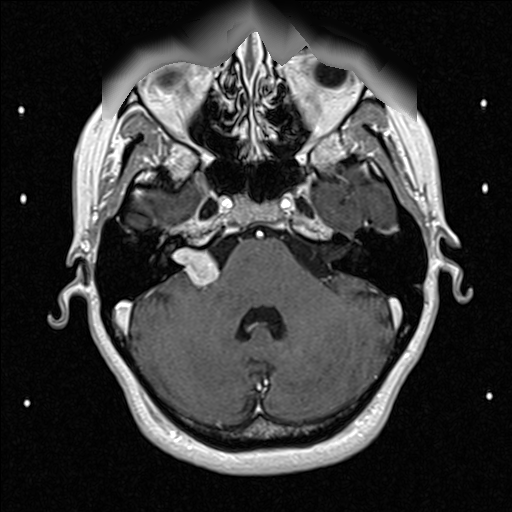
Axial MRI of the head at 1.5 T in a 39-year-old female patient, acquired for Gamma Knife radiosurgery planning. The patient's right is on the left of the image.
Post-gadolinium T1-weighted image, slice 46/120 from the bottom; slice spacing 1.5 mm.
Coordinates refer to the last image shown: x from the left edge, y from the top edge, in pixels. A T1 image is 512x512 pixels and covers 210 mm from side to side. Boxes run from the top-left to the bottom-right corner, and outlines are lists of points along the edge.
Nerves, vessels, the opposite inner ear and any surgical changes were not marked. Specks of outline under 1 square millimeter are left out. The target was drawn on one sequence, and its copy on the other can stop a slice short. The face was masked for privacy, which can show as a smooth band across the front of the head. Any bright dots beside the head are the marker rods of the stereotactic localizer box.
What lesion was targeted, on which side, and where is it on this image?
Right vestibular schwannoma: box {"x1": 172, "y1": 248, "x2": 219, "y2": 287}. On this slice it is 21 mm along its longest axis and 14 mm across. The lesion enhances fairly homogeneously.
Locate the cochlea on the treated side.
Right cochlea: box {"x1": 164, "y1": 244, "x2": 175, "y2": 252}.
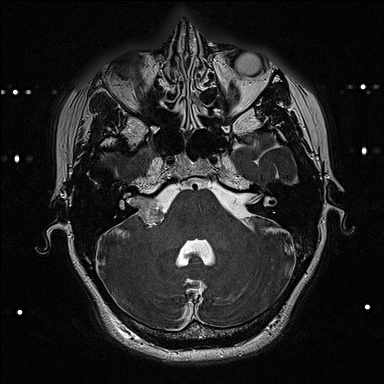
The matching high-resolution T2-weighted slice (19 of 40).
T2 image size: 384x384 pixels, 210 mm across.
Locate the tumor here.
Tumor: box {"x1": 129, "y1": 195, "x2": 164, "y2": 224}. On this slice it is 21 mm along its longest axis and 14 mm across. It is darker than the cerebrospinal fluid.
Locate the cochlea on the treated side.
Right cochlea: box {"x1": 123, "y1": 193, "x2": 131, "y2": 198}.
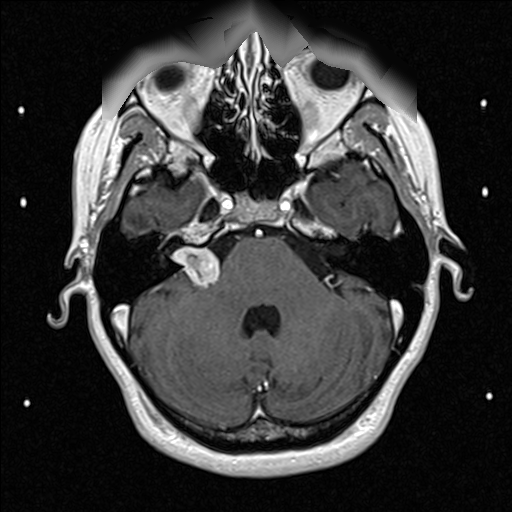
Next slice up, post-gadolinium T1-weighted (47 of 120).
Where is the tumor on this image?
Tumor: box {"x1": 171, "y1": 247, "x2": 220, "y2": 286}. On this slice it is 21 mm along its longest axis and 15 mm across. It enhances and is brighter than brain.
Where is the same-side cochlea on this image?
Right cochlea: box {"x1": 167, "y1": 246, "x2": 172, "y2": 249}.
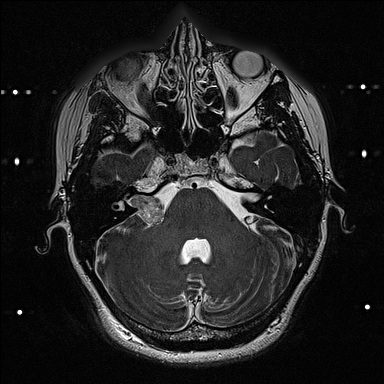
The matching high-resolution T2-weighted slice (20 of 40).
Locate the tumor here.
Tumor: box {"x1": 129, "y1": 195, "x2": 165, "y2": 223}. On this slice it is 21 mm along its longest axis and 15 mm across.
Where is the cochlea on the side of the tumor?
Right cochlea: box {"x1": 125, "y1": 194, "x2": 129, "y2": 196}.
Right vestibular schwannoma, 21 x 15 mm at its widest on T1, 15 mm craniocaudally; volume 1.7 cm³.
At their closest over all slices, the outlines of the tumor and the cochlea are 1.3 mm apart.